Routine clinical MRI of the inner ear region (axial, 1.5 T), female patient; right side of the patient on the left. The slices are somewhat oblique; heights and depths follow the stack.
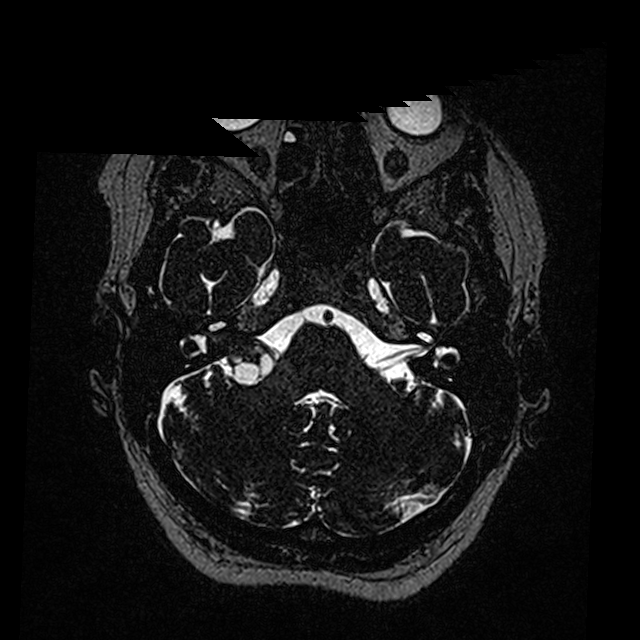
Slice 33 of 72, high-resolution T2-weighted (SPACE) (0.6 mm spacing, numbered from below).
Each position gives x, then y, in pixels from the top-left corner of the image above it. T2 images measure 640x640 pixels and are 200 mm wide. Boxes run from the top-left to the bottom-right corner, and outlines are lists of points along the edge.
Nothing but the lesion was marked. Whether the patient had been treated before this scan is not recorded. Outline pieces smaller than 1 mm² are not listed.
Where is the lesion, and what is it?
On the patient's right side there is a vestibular schwannoma (acoustic neuroma): box left=217, top=334, right=276, bottom=386. It measures 20 x 16 mm on this slice (longest diameter and the width at right angles to it).
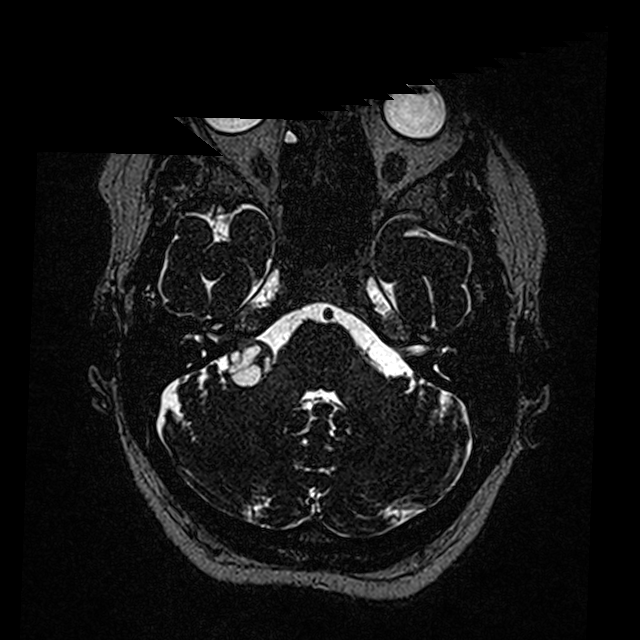
1.2 mm higher: slice 35/72.
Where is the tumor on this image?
Tumor: box left=219, top=334, right=272, bottom=389. It measures 19 x 17 mm on this slice (longest diameter and the width at right angles to it).
These levels pass through the middle part of the tumor, which is 17 mm tall in all.